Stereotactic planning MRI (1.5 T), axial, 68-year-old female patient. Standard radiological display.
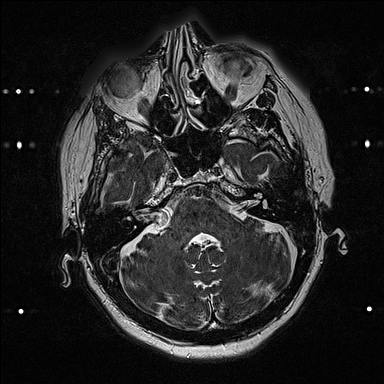
Thin-slice T2-weighted TSE, slice 25 of 40 (counted upward, 1.5 mm apart).
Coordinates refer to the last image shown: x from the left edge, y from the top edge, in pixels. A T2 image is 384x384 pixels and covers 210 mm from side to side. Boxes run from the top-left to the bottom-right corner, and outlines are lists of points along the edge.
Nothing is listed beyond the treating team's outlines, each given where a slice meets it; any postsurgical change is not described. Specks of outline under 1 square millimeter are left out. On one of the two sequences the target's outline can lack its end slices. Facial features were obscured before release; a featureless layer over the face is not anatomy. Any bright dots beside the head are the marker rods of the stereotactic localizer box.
Vestibular schwannoma on the right, outline (171,217), (170,222), (164,229), (158,229), (151,223), (138,220), (134,215), (134,212), (139,209), (145,207), (154,209), (163,207), (168,210). On this slice it is 20 mm along its longest axis and 12 mm across.
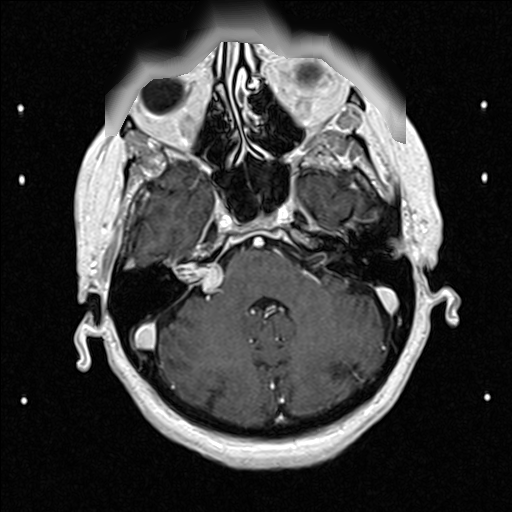
Nearly the same level, post-gadolinium T1-weighted, slice 40/120.
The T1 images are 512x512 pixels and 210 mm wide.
Schwannoma, outline (224,276), (222,282), (214,292), (206,292), (197,284), (180,279), (175,273), (175,269), (181,264), (189,263), (200,265), (213,262), (220,266). On this slice it is 20 mm along its longest axis and 12 mm across. Enhancement is heterogeneous, with some poorly enhancing parts.
The tumor is at its widest on T1 slice 40: 20 x 12 mm. Over all slices it is 12 mm tall, with a volume of 1.2 cm³.